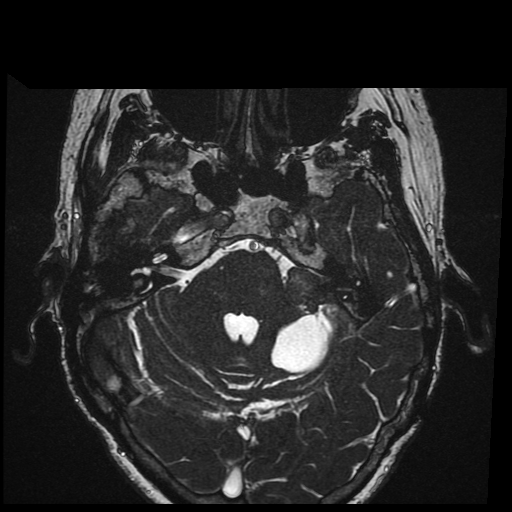
Axial MRI of the internal auditory canals at 1.5 T in a female patient, from routine clinical care. The patient's right is on the left of the image.
Heavily T2-weighted 3D FIESTA, slice 49 of 72 (counted upward, 0.5 mm apart).
FINDINGS:
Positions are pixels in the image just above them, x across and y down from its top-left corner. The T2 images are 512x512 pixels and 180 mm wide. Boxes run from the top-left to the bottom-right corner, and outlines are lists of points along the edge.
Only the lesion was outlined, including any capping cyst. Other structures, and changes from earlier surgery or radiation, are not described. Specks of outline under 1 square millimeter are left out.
Acoustic neuroma (vestibular schwannoma) on the left, outline [289, 268], [287, 299], [293, 305], [304, 305], [308, 315], [278, 330], [272, 363], [286, 371], [308, 371], [322, 361], [329, 347], [334, 323], [324, 314], [324, 309], [333, 301], [320, 289], [318, 275], [305, 267]. On this slice it is 37 mm along its longest axis and 20 mm across.
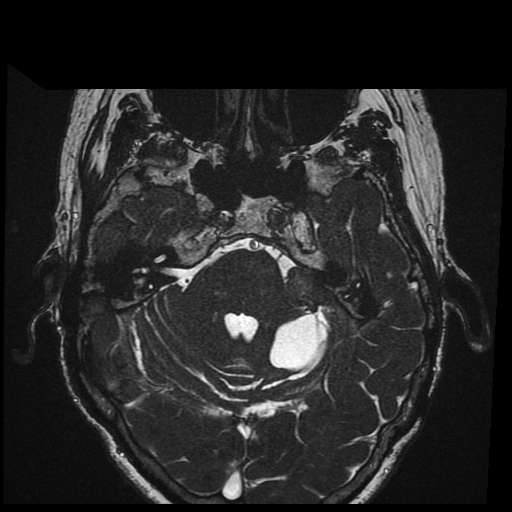
Slice 51 of 72, 1 mm higher.
Tumor: outline [307, 267], [291, 267], [287, 273], [289, 300], [295, 305], [303, 305], [308, 313], [278, 328], [270, 347], [270, 360], [279, 368], [308, 365], [327, 335], [323, 312], [334, 297], [326, 290], [317, 271]. On this slice it is 37 mm along its longest axis and 19 mm across.
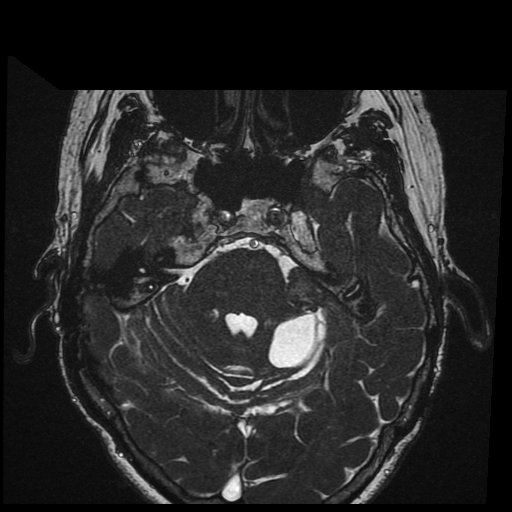
Slice 53 of 72, 1 mm higher.
Tumor: outline [298, 266], [293, 267], [288, 274], [287, 297], [296, 307], [303, 307], [306, 313], [275, 327], [275, 336], [269, 348], [270, 363], [274, 367], [300, 366], [311, 356], [323, 336], [328, 292]. On this slice it is 36 mm along its longest axis and 18 mm across.
Impression:
These levels pass through the upper part of the tumor, which is 30 mm tall in all.